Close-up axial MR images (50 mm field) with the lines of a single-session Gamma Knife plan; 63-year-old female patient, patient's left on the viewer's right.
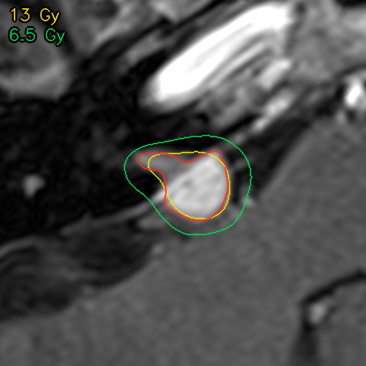
T1-weighted with contrast, lower part of the target.
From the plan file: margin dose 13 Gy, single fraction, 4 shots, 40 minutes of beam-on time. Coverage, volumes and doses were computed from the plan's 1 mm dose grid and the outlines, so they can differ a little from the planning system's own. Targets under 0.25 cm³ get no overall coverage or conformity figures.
The red line is the outline of the target, a right vestibular schwannoma (acoustic neuroma). The yellow line is the prescription isodose, 13 Gy, and the green line is half of it, 6.5 Gy. The prescription line covers about 91% of the target on this slice.
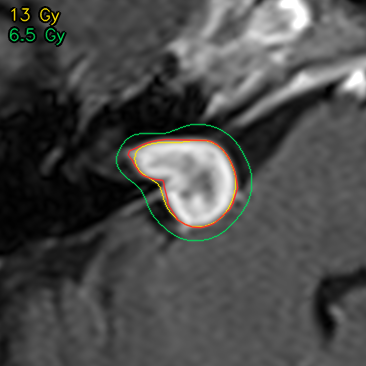
Level of the largest cross-section, T1-weighted with contrast.
The prescription line covers about 97% of the target on this slice.
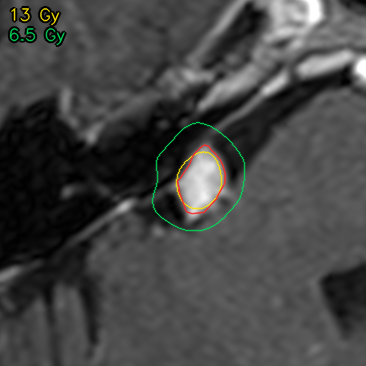
Upper level, T1-weighted with contrast.
The prescription line covers about 87% of the target on this slice.
Target 0.69 cm³; prescription isodose volume 0.68 cm³; coverage ~94%; selectivity ~0.95; Paddick conformity index ~0.89; gradient index ~2.5; maximum dose ~30 Gy (prescription at the 44% isodose).